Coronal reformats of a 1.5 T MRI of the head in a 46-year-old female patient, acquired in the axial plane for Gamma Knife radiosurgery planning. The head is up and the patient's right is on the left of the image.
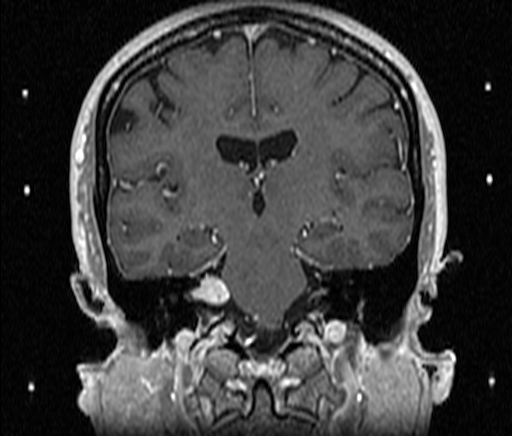
Contrast-enhanced T1-weighted 3D gradient-echo, coronal plane.
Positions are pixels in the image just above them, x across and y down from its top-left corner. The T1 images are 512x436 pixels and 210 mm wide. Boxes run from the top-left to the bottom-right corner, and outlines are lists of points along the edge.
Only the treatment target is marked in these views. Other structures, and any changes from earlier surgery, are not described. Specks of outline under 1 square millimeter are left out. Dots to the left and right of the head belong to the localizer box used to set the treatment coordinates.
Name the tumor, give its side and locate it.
Vestibular schwannoma (acoustic neuroma) on the right, box {"left": 191, "top": 274, "right": 230, "bottom": 306}. It measures 16 mm from side to side and 13 mm from top to bottom in this plane. The lesion enhances fairly homogeneously.
Overall extent on T1: 17 mm transverse, 14 mm anteroposterior, 14 mm craniocaudal. Volume 1.2 cm³.